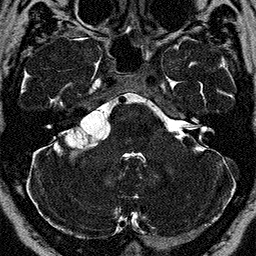
Routine MRI of the internal auditory meatuses and cerebellopontine angles, axial plane, 1 T, man. The patient's left is on the viewer's right.
Thin-slice T2-weighted, slice 20 of 40 (counted upward, 0.8 mm apart).
FINDINGS:
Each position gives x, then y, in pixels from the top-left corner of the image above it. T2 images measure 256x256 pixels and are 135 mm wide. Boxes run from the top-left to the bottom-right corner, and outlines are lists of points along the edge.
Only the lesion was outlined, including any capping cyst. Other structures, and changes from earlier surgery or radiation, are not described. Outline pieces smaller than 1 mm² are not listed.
Right vestibular schwannoma (acoustic neuroma): outline (108 114), (102 110), (94 110), (84 118), (73 116), (58 122), (58 125), (64 127), (76 123), (76 126), (65 134), (64 142), (66 145), (75 150), (84 150), (103 143), (112 132), (112 123). Longest in-plane diameter 29 mm, perpendicular width 23 mm.
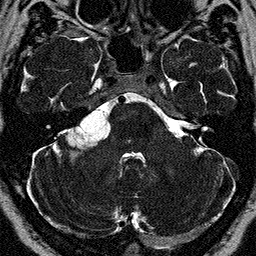
0.8 mm higher: slice 21/40.
Schwannoma, outline (108 113), (100 109), (90 111), (90 113), (87 114), (77 126), (71 128), (66 133), (65 141), (67 146), (73 147), (76 150), (87 150), (106 140), (112 129). Longest in-plane diameter 28 mm, perpendicular width 17 mm.
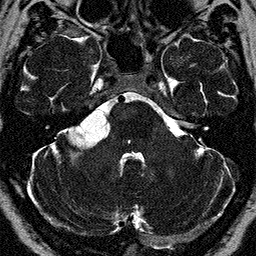
0.8 mm higher: slice 22/40.
Schwannoma, outline (101 109), (92 110), (88 117), (82 120), (79 126), (73 126), (68 130), (69 143), (75 150), (80 152), (90 151), (96 144), (106 140), (110 136), (110 122). Longest in-plane diameter 26 mm, perpendicular width 20 mm.
Impression:
These levels pass through the middle part of a right vestibular schwannoma (acoustic neuroma) that spans 28 mm from bottom to top.